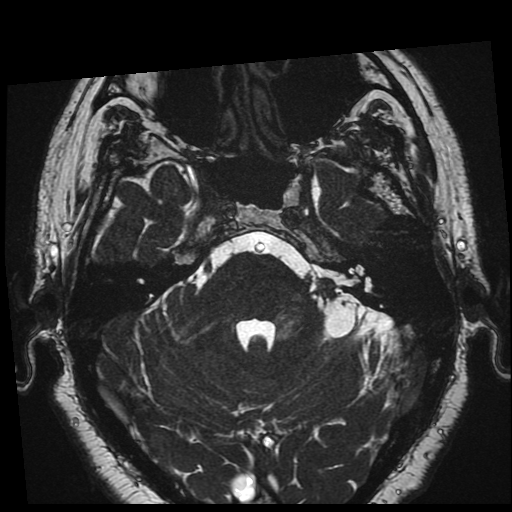
Axial 1.5 T MRI through the temporal bones and posterior fossa of a man; standard radiological display.
Heavily T2-weighted 3D FIESTA image, slice 48/68 from the bottom; slice spacing 0.5 mm.
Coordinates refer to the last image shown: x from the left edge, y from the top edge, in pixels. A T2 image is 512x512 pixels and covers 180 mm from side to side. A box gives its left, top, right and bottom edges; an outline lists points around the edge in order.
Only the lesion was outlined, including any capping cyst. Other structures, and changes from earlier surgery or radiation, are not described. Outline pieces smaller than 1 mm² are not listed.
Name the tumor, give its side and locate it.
Left vestibular schwannoma: outline [318, 278], [317, 279], [318, 294], [320, 294], [321, 296], [325, 296], [326, 298], [332, 301], [335, 300], [336, 298], [335, 291], [337, 288], [335, 281], [333, 281], [328, 276]. Longest in-plane diameter 9.7 mm, perpendicular width 7.5 mm. Its signal is lower than that of CSF on this sequence.
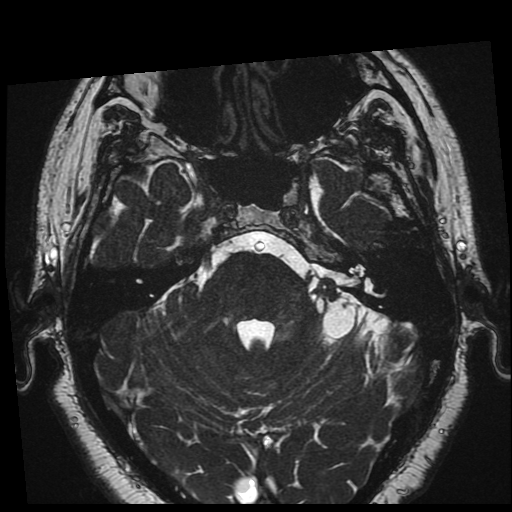
Slice 50 of 68.
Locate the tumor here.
The tumor on this image: outline [321, 278], [320, 284], [318, 285], [318, 292], [321, 294], [321, 297], [322, 298], [325, 298], [325, 297], [328, 298], [329, 302], [336, 301], [338, 298], [337, 284], [331, 278]. Longest in-plane diameter 9.6 mm, perpendicular width 7.1 mm. It is darker than the cerebrospinal fluid.
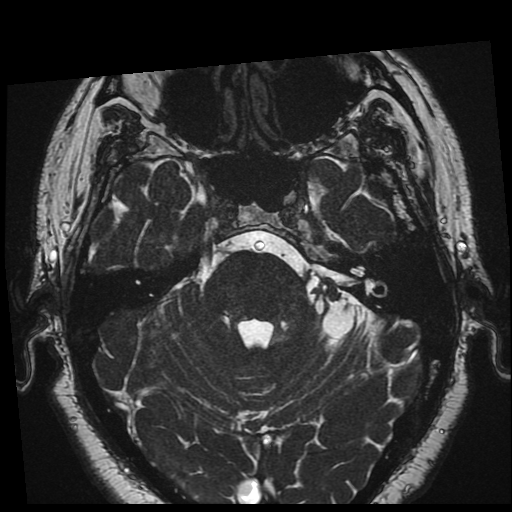
Slice 52 of 68.
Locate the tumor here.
The tumor on this image: outline [324, 277], [324, 279], [321, 281], [321, 289], [326, 289], [326, 295], [328, 296], [329, 300], [339, 301], [340, 300], [340, 293], [339, 293], [339, 289], [337, 287], [337, 284], [331, 279], [331, 277]. Longest in-plane diameter 9.9 mm, perpendicular width 5.6 mm.
These levels pass through the upper part of a left vestibular schwannoma that spans 16 mm from bottom to top.